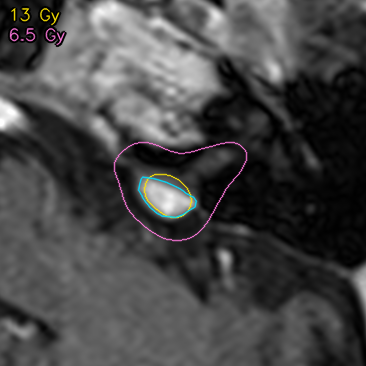
Radiosurgery plan review: outlines and dose lines on magnified axial MRI, field 50 mm wide, radiological orientation. 72-year-old woman.
Contrast-enhanced T1-weighted 3D gradient-echo, lower part of the target.
FINDINGS:
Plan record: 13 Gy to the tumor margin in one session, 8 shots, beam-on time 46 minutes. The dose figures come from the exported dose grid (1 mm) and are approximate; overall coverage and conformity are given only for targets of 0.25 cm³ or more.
The cyan line is the outline of the target, a left vestibular schwannoma. The yellow line is the prescription isodose, 13 Gy, and the pink line is half of it, 6.5 Gy. The prescription line covers about 86% of the target on this slice.
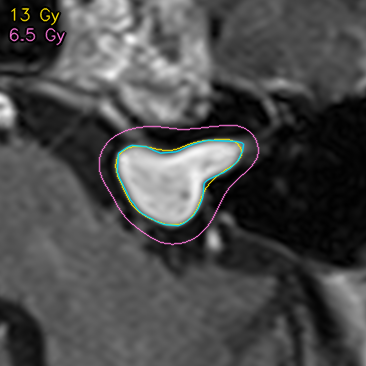
Level of the largest cross-section, contrast-enhanced T1-weighted 3D gradient-echo.
Here practically all of the target lies within the prescription isodose.
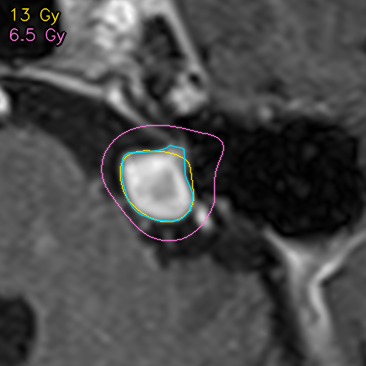
Contrast-enhanced T1-weighted 3D gradient-echo, upper part of the target.
The prescription line covers about 95% of the target on this slice.
Impression:
The target volume is 0.73 cm³ and the prescription isodose volume is 0.75 cm³. Coverage is about 95% and selectivity about 0.94, for a Paddick conformity index of about 0.89. The gradient index is about 2.7. The maximum dose is about 25 Gy, so the prescription falls on the 52% isodose.